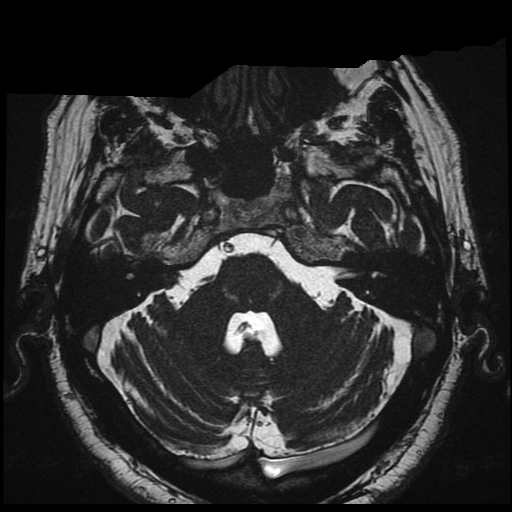
Routine MRI of the internal auditory meatuses and cerebellopontine angles, axial plane, 1.5 T, male patient. The patient's left is on the viewer's right.
FIESTA, slice 33 of 64 (counted upward, 0.5 mm apart).
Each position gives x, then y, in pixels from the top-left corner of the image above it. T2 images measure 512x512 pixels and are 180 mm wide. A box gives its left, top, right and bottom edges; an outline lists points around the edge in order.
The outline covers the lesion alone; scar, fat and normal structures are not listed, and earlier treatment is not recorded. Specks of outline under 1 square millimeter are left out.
There is a right-sided vestibular schwannoma (acoustic neuroma), box x1=158, y1=272, x2=179, y2=288. It measures 7.8 x 6.4 mm on this slice (longest diameter and the width at right angles to it). Its signal is lower than that of CSF on this sequence.
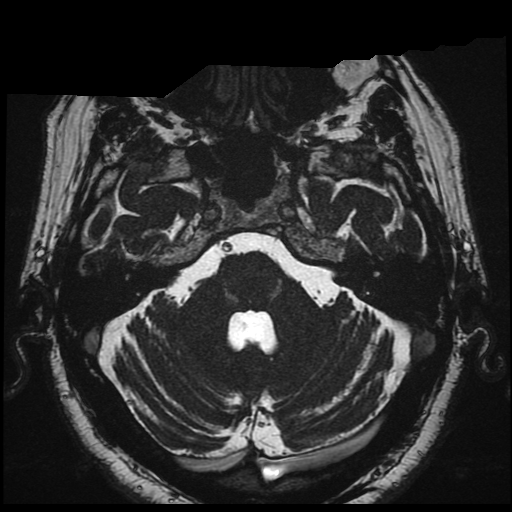
1 mm higher: slice 35/64.
Tumor: box x1=168, y1=273, x2=180, y2=286. It measures 6.2 x 1.9 mm on this slice (longest diameter and the width at right angles to it).
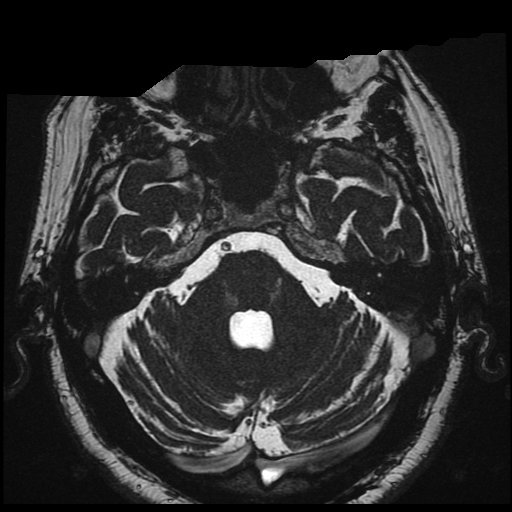
1 mm higher: slice 37/64.
Tumor: box x1=169, y1=274, x2=183, y2=283. It measures 5.6 x 1.7 mm on this slice (longest diameter and the width at right angles to it). This is the highest slice with a tumor outline.
These levels pass through the upper part of a right vestibular schwannoma (acoustic neuroma) that spans 9 mm from bottom to top.